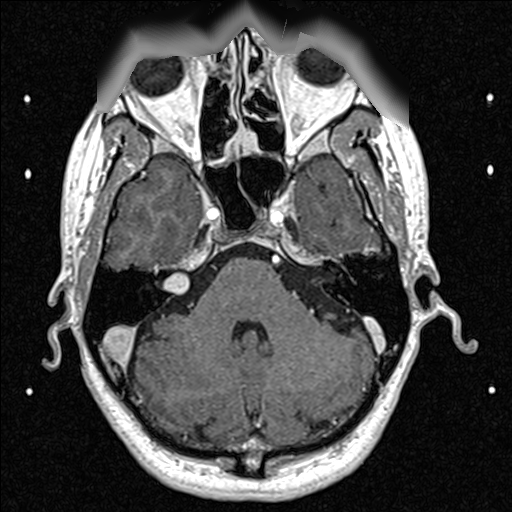
Axial MRI of the head at 1.5 T in a 58-year-old male patient, acquired for Gamma Knife radiosurgery planning. The patient's right is on the left of the image.
Post-gadolinium T1-weighted image, slice 49/160 from the bottom; slice spacing 1 mm.
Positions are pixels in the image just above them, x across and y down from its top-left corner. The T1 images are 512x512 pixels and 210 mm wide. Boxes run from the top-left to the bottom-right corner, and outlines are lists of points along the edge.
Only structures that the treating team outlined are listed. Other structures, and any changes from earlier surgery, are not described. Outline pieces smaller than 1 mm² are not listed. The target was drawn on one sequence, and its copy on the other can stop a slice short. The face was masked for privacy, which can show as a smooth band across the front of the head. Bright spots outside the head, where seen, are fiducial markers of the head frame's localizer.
Right acoustic neuroma (vestibular schwannoma): outline (163 288), (165 281), (175 273), (185 274), (189 279), (190 283), (188 289), (182 294), (176 294), (164 290). On this slice it is 11 mm along its longest axis and 9.2 mm across. It enhances strongly and fairly evenly.
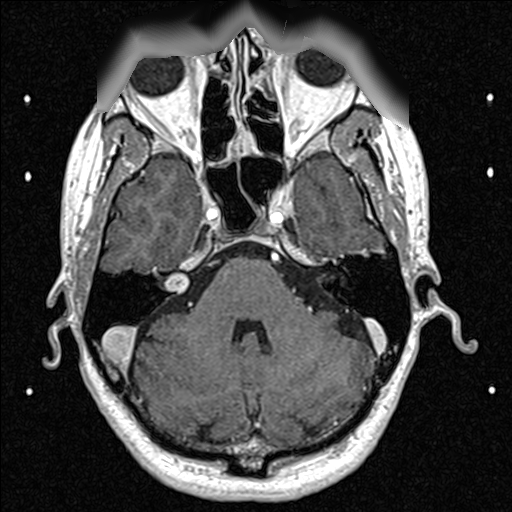
Next slice up, post-gadolinium T1-weighted (50 of 160).
Tumor: outline (164 284), (169 276), (176 273), (185 275), (189 281), (186 291), (180 294), (178 294), (177 292), (167 290). On this slice it is 10 mm along its longest axis and 8.8 mm across. It is bright after contrast.
These levels pass through the middle part of a right acoustic neuroma (vestibular schwannoma) that spans 8 mm from bottom to top.